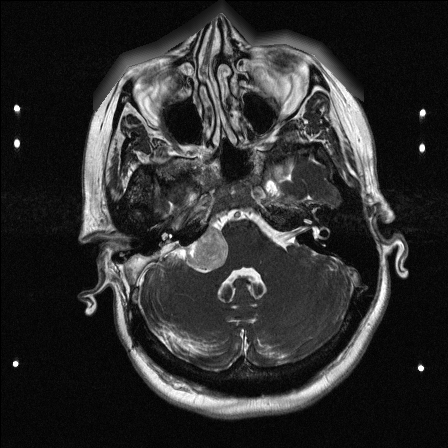
Axial MRI of the head at 1.5 T in a 54-year-old female patient, acquired for Gamma Knife radiosurgery planning. The patient's right is on the left of the image.
Slice 34 of 80, high-resolution T2-weighted (CISS) (1.5 mm spacing, numbered from below).
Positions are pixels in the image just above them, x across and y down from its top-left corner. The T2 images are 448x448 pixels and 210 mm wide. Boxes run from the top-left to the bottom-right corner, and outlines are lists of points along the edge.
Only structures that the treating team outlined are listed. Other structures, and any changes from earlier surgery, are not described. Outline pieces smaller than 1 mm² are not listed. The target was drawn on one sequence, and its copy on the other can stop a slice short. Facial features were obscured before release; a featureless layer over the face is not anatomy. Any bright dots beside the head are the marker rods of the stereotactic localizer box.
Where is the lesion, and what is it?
Right vestibular schwannoma: outline [228, 246], [224, 264], [207, 273], [201, 273], [194, 269], [188, 263], [186, 257], [187, 248], [191, 256], [193, 256], [195, 241], [205, 233], [209, 227], [219, 230]. Longest in-plane diameter 22 mm, perpendicular width 19 mm. It is darker than the cerebrospinal fluid.
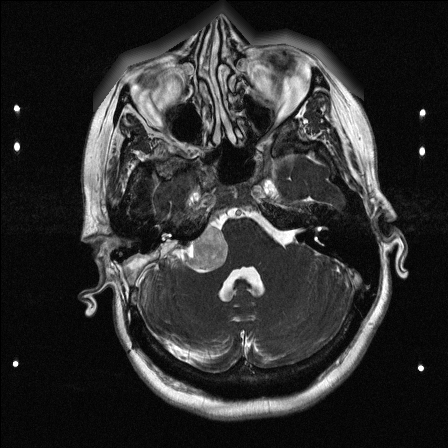
Next slice up, high-resolution T2-weighted (CISS) (35 of 80).
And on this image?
The tumor on this image: outline [223, 234], [228, 245], [226, 258], [223, 265], [212, 271], [204, 273], [198, 272], [190, 267], [185, 260], [185, 253], [187, 253], [190, 257], [193, 256], [195, 241], [207, 227], [216, 228]. Longest in-plane diameter 22 mm, perpendicular width 19 mm.
These levels pass through the middle part of a right vestibular schwannoma that spans 22 mm from bottom to top.